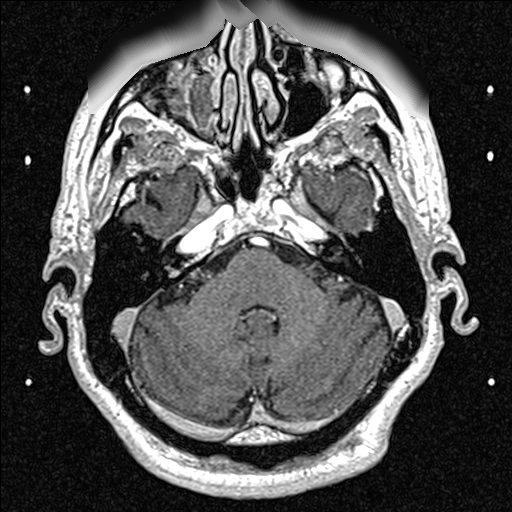
MRI through the posterior fossa, axial plane, 1.5 T. 62-year-old man; planning study for stereotactic radiosurgery. Anterior is up and the patient's left is on the viewer's right.
Post-gadolinium T1-weighted image, slice 28/160 from the bottom; slice spacing 1 mm.
FINDINGS:
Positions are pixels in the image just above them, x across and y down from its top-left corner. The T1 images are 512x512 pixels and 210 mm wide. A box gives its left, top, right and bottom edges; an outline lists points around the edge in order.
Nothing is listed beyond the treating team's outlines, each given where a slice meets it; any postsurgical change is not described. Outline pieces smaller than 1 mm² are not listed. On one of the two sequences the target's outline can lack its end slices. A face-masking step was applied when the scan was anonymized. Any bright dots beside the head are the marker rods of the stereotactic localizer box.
On the patient's right side there is a vestibular schwannoma: 2 parts, box (x1=169 y1=269 x2=180 y2=278); box (x1=190 y1=271 x2=197 y2=277). The lesion enhances. This slice clips the lower edge of the tumor.
Right cochlea: 2 parts, box (x1=162 y1=255 x2=170 y2=265); box (x1=170 y1=258 x2=175 y2=264).
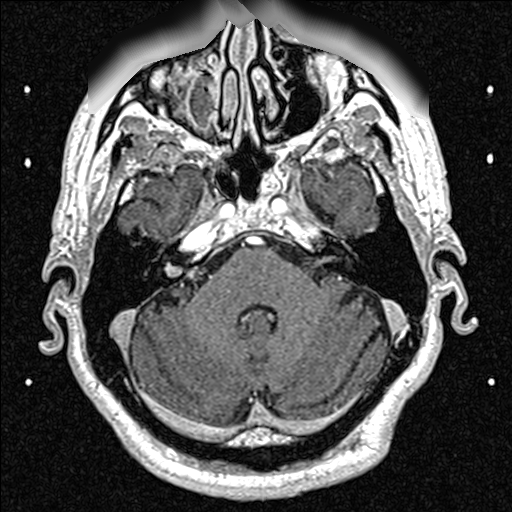
Post-gadolinium T1-weighted, one slice higher (29/160).
The tumor on this image: outline (198,278), (197,280), (192,280), (186,277), (186,275), (185,273), (176,277), (169,277), (164,270), (165,268), (166,266), (172,266), (185,270), (193,269), (197,272), (198,274). It measures 14 x 5.9 mm on this slice (longest diameter and the width at right angles to it). The lesion enhances.
Right cochlea: box (x1=161 y1=255 x2=175 y2=266).
Impression:
These levels pass through the lower part of the tumor, which is 7 mm tall in all.
Over all slices, the tumor's outline comes within 1 mm of the cochlea's.